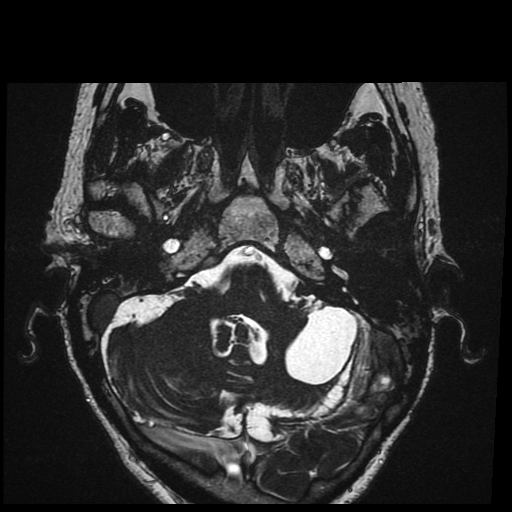
Axial MRI of the internal auditory canals at 1.5 T in a woman, from routine clinical care. The patient's right is on the left of the image.
Slice 34 of 72, high-resolution T2-weighted (FIESTA) (0.5 mm spacing, numbered from below).
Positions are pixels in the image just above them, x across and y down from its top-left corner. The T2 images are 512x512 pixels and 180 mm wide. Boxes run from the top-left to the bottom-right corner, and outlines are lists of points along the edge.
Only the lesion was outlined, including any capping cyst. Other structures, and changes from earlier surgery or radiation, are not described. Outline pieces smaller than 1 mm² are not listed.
On the patient's left side there is a vestibular schwannoma: 2 parts, box (x1=286 y1=307 x2=356 y2=383); box (x1=295 y1=282 x2=314 y2=297).
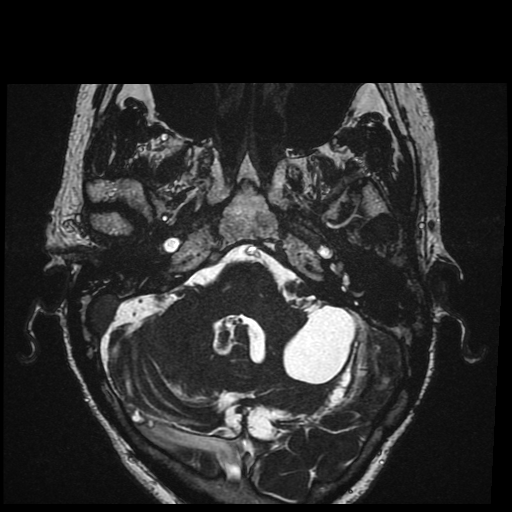
Slice 36 of 72.
Schwannoma, 2 parts, box (x1=284 y1=304 x2=354 y2=383); box (x1=284 y1=279 x2=313 y2=298).
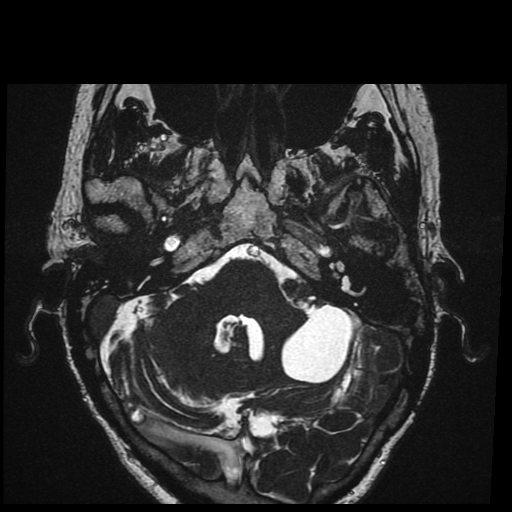
Slice 38 of 72.
Schwannoma, box (x1=281 y1=279 x2=352 y2=382). Longest in-plane diameter 38 mm, perpendicular width 29 mm.
These levels pass through the middle part of the tumor, which is 30 mm tall in all.